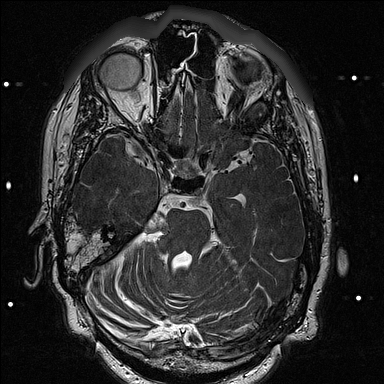
Axial MRI of the head at 1.5 T in a 43-year-old male patient, acquired for Gamma Knife radiosurgery planning. The patient's right is on the left of the image.
High-resolution T2-weighted, slice 28 of 40 (counted upward, 1.5 mm apart).
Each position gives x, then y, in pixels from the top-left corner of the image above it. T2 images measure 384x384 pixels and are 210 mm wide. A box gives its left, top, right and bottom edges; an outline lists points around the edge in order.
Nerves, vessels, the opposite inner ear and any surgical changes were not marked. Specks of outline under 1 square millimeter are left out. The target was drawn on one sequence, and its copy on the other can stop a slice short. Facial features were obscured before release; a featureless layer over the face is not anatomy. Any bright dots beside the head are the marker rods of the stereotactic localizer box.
On the patient's right side there is a vestibular schwannoma (acoustic neuroma): outline [168,226], [168,232], [165,235], [160,233], [148,234], [144,233], [143,231], [145,223], [149,217], [154,214], [161,215]. Longest in-plane diameter 14 mm, perpendicular width 12 mm.
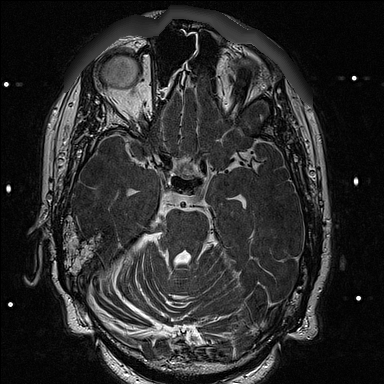
High-resolution T2-weighted, one slice higher (29/40).
Schwannoma, outline [167,229], [166,233], [163,234], [160,233], [151,234], [147,233], [147,228], [151,220], [157,218], [163,222]. Longest in-plane diameter 11 mm, perpendicular width 9 mm.
These levels pass through the upper part of the tumor, which is 24 mm tall in all.